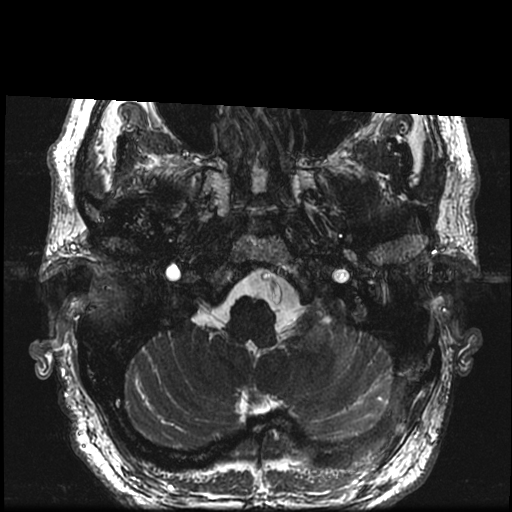
Axial 3 T MRI through the temporal bones and posterior fossa of a male patient; standard radiological display.
Heavily T2-weighted 3D FIESTA, slice 13 of 72 (counted upward, 0.5 mm apart).
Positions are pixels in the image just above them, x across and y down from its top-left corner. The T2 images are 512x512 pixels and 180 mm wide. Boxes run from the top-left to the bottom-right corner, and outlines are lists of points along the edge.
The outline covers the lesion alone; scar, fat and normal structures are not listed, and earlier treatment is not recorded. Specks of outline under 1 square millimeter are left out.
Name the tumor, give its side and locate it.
Left acoustic neuroma (vestibular schwannoma): box left=297, top=313, right=329, bottom=354. Longest in-plane diameter 15 mm, perpendicular width 14 mm. Its signal is lower than that of CSF on this sequence.
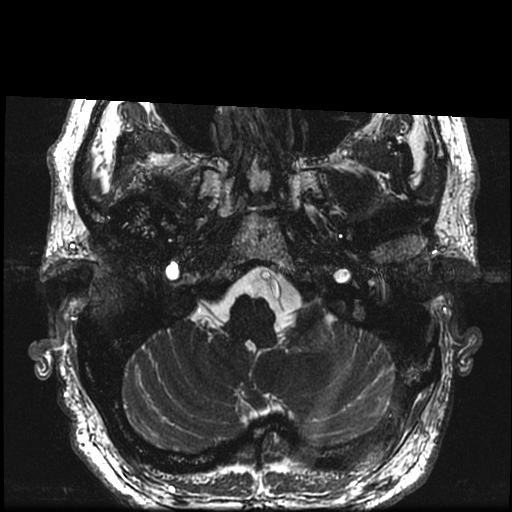
1 mm higher: slice 15/72.
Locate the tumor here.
Tumor: box left=289, top=302, right=333, bottom=351. Longest in-plane diameter 18 mm, perpendicular width 17 mm.
These levels pass through the lower part of the tumor, which is 28 mm tall in all.